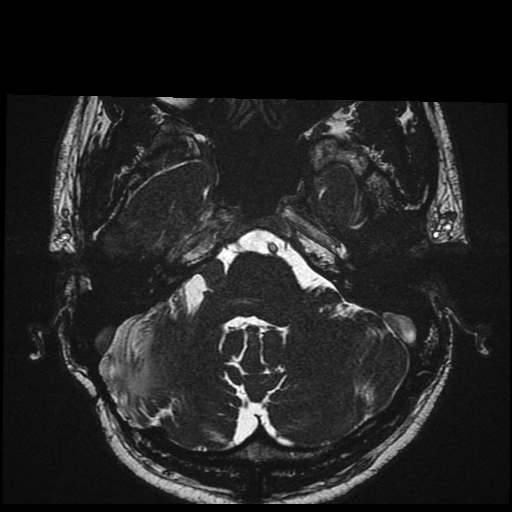
Axial MRI of the internal auditory canals at 1.5 T in a male patient, from routine clinical care. The patient's right is on the left of the image. The plane is angled, so extents across slices are measured along the stack.
FIESTA, slice 35 of 76 (counted upward, 0.5 mm apart).
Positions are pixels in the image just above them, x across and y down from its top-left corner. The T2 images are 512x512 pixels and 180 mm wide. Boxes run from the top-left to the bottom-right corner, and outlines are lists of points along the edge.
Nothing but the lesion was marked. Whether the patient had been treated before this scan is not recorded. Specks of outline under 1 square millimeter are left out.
Right acoustic neuroma (vestibular schwannoma): box (x1=184 y1=259 x2=224 y2=314). Longest in-plane diameter 22 mm, perpendicular width 11 mm.
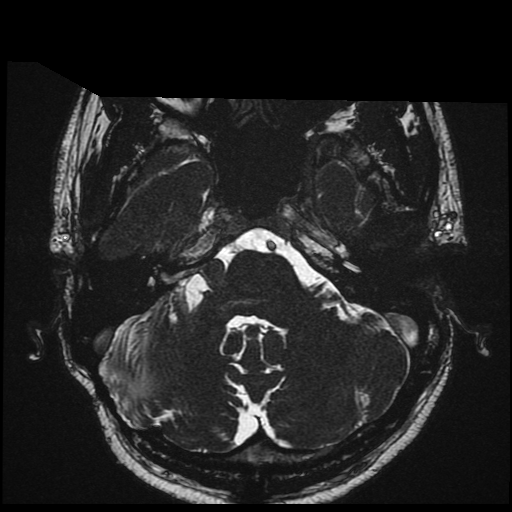
Slice 37 of 76, 1 mm higher.
The tumor on this image: box (x1=184 y1=259 x2=226 y2=312). Longest in-plane diameter 21 mm, perpendicular width 14 mm.
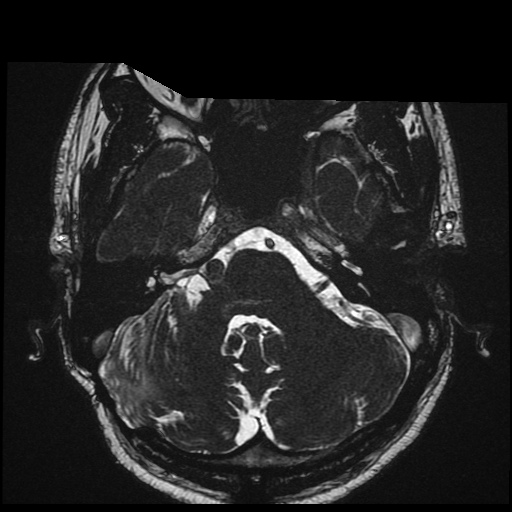
Slice 39 of 76, 1 mm higher.
The tumor on this image: outline (222,259), (208,261), (206,277), (202,277), (194,271), (183,273), (183,276), (188,280), (183,290), (190,309), (197,308), (197,305), (201,303), (202,293), (209,290), (209,283), (221,283), (225,275), (225,265). Longest in-plane diameter 21 mm, perpendicular width 13 mm.
These levels pass through the middle part of the tumor, which is 14 mm tall in all.